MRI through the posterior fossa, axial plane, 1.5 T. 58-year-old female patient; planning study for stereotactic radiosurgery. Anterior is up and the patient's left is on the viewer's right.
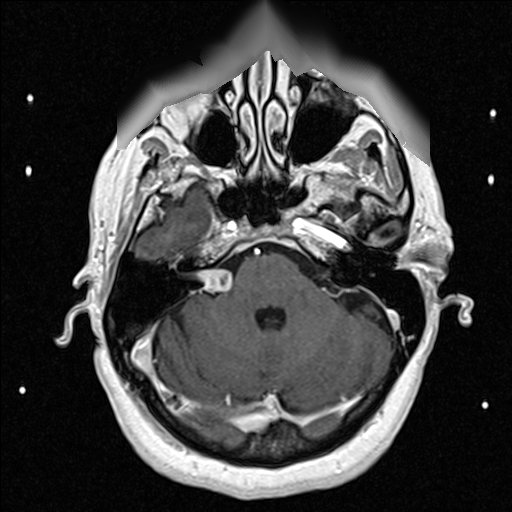
Slice 40 of 120, contrast-enhanced T1-weighted (1.5 mm spacing, numbered from below).
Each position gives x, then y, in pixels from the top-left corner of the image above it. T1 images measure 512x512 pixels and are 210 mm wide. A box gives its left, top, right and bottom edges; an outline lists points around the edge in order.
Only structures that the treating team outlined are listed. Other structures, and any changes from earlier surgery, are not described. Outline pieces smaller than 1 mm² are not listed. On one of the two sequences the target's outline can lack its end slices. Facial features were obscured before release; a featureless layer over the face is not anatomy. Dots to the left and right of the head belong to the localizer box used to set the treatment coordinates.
On the patient's right side there is a vestibular schwannoma: outline [232,286], [230,289], [227,291], [210,293], [205,290], [204,282], [196,277], [196,275], [201,270], [215,269], [227,271], [232,275]. On this slice it is 16 mm along its longest axis and 11 mm across. The lesion enhances.
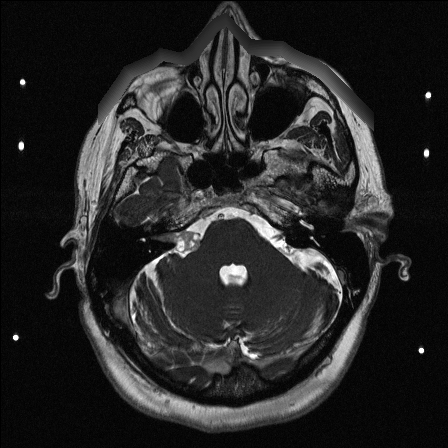
CISS image at about the same level (slice 24 of 80).
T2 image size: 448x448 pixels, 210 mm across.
Schwannoma, outline [199,246], [195,251], [181,252], [176,249], [175,243], [168,239], [168,236], [173,233], [185,231], [195,233], [199,236]. On this slice it is 15 mm along its longest axis and 11 mm across.
This level passes through the middle part of the tumor, which is 9 mm tall in all.